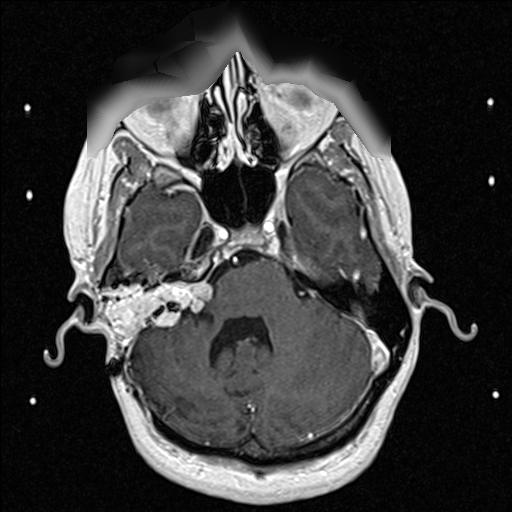
49-year-old female patient. Axial 1.5 T MRI through the skull base and posterior fossa, done to plan Gamma Knife treatment; right side of the patient on the left.
Post-gadolinium T1-weighted, slice 37 of 120 (counted upward, 1.5 mm apart).
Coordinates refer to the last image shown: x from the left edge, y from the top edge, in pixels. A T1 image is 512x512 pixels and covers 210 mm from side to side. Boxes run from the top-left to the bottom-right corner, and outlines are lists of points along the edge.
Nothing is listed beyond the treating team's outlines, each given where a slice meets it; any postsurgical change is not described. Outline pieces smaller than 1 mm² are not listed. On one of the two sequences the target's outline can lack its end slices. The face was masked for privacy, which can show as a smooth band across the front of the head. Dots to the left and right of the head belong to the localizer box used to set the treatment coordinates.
Vestibular schwannoma (acoustic neuroma) on the right, outline (x=206, y=282), (x=210, y=285), (x=212, y=288), (x=211, y=298), (x=208, y=301), (x=204, y=301), (x=204, y=306), (x=202, y=309), (x=197, y=313), (x=194, y=313), (x=192, y=311), (x=190, y=307), (x=193, y=303), (x=193, y=298), (x=189, y=292), (x=189, y=286), (x=191, y=283). It measures 13 x 10 mm on this slice (longest diameter and the width at right angles to it). The lesion enhances.
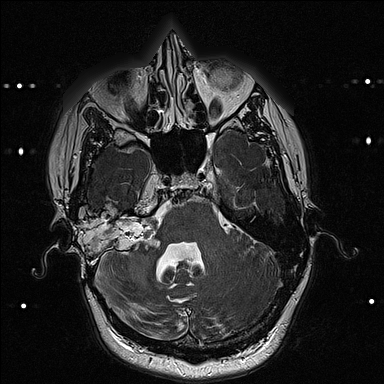
High-resolution T2-weighted image at about the same level (slice 20 of 40).
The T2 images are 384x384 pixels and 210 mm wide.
Tumor: outline (x=156, y=218), (x=159, y=222), (x=158, y=228), (x=155, y=231), (x=152, y=231), (x=152, y=234), (x=149, y=238), (x=145, y=239), (x=142, y=234), (x=144, y=232), (x=144, y=229), (x=141, y=223), (x=141, y=219), (x=146, y=217), (x=153, y=217). It measures 13 x 10 mm on this slice (longest diameter and the width at right angles to it).
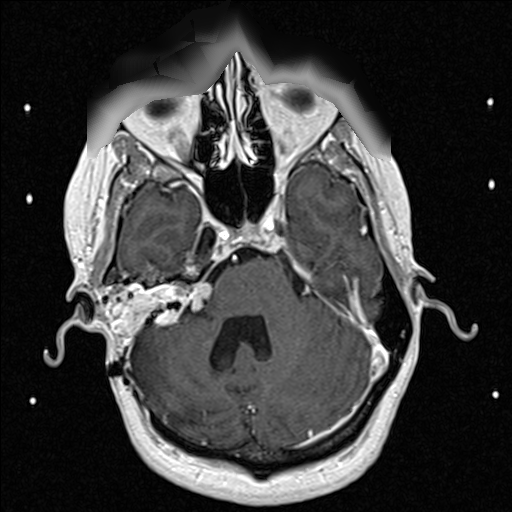
Slice 38 of 120, post-gadolinium T1-weighted.
Tumor: outline (x=208, y=283), (x=212, y=288), (x=209, y=299), (x=203, y=299), (x=203, y=307), (x=198, y=311), (x=193, y=311), (x=191, y=309), (x=192, y=296), (x=190, y=292), (x=190, y=287), (x=196, y=283). It measures 13 x 9 mm on this slice (longest diameter and the width at right angles to it).
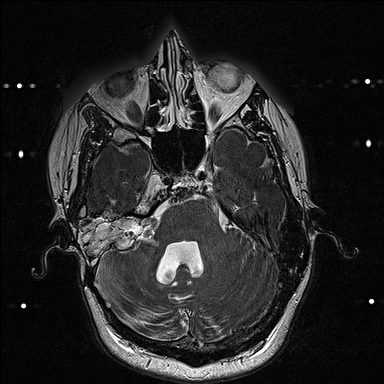
High-resolution T2-weighted image at about the same level (slice 21 of 40).
Tumor: outline (x=155, y=217), (x=158, y=221), (x=156, y=229), (x=152, y=229), (x=151, y=235), (x=148, y=238), (x=144, y=238), (x=143, y=236), (x=144, y=227), (x=142, y=224), (x=142, y=220), (x=147, y=217). It measures 13 x 8.6 mm on this slice (longest diameter and the width at right angles to it).
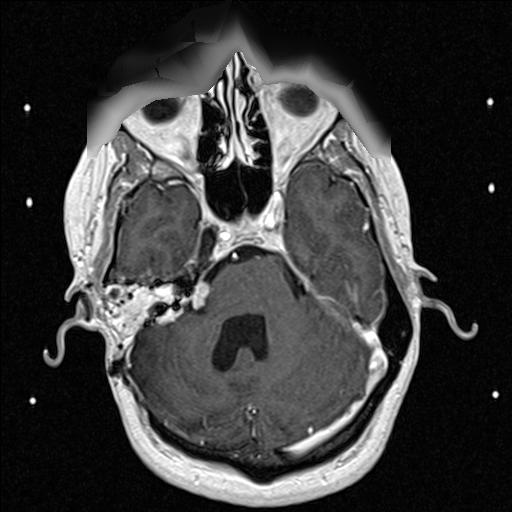
Slice 39 of 120, post-gadolinium T1-weighted.
Tumor: outline (x=206, y=283), (x=210, y=287), (x=209, y=293), (x=205, y=299), (x=204, y=305), (x=197, y=309), (x=194, y=309), (x=193, y=307), (x=192, y=300), (x=195, y=287), (x=199, y=283), (x=202, y=282). It measures 12 x 6.6 mm on this slice (longest diameter and the width at right angles to it). It enhances strongly and fairly evenly.
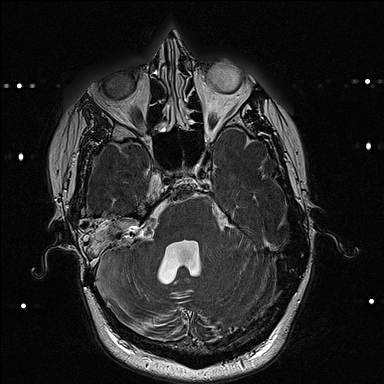
High-resolution T2-weighted image at about the same level (slice 22 of 40).
Tumor: outline (x=154, y=217), (x=157, y=220), (x=156, y=224), (x=153, y=229), (x=153, y=234), (x=148, y=237), (x=145, y=236), (x=143, y=230), (x=146, y=220), (x=149, y=217). It measures 12 x 6.7 mm on this slice (longest diameter and the width at right angles to it). It is darker than the cerebrospinal fluid.
Largest axial size 13 x 10 mm, craniocaudal extent 18 mm, volume 0.89 cm³ (from the T1 outlines on all slices).